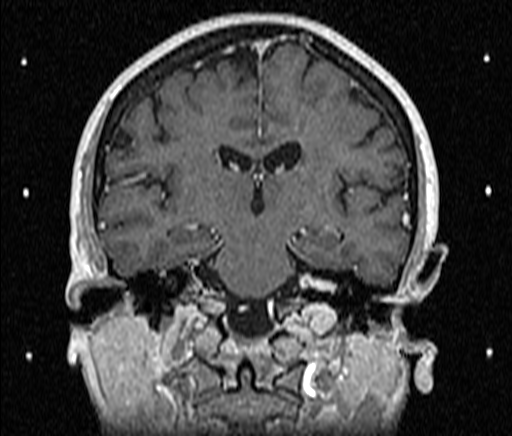
Stereotactic planning MRI (1.5 T), 67-year-old woman, reformatted in the coronal plane from axial slices. Superior is up; the patient's left is on the viewer's right.
Post-gadolinium T1-weighted, coronal plane.
Findings:
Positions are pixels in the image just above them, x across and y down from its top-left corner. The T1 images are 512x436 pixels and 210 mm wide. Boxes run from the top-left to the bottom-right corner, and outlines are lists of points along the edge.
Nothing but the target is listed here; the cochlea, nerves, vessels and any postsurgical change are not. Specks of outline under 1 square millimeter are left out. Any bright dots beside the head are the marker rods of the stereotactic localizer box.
Left acoustic neuroma (vestibular schwannoma): box x1=299, y1=273, x2=337, y2=294. It measures 16 mm from side to side and 8.6 mm from top to bottom in this plane. The lesion enhances.
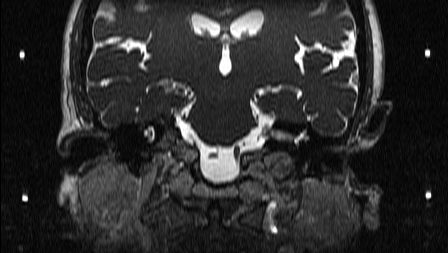
The same plane, high-resolution T2-weighted (CISS).
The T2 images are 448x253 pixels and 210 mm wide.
The tumor on this image: box x1=262, y1=125, x2=295, y2=143. It measures 15 mm from side to side and 8.4 mm from top to bottom in this plane. Its signal is lower than that of CSF on this sequence.
Impression:
Overall extent on T1: 16 mm transverse, 9.2 mm anteroposterior, 9 mm craniocaudal. Volume 0.37 cm³.